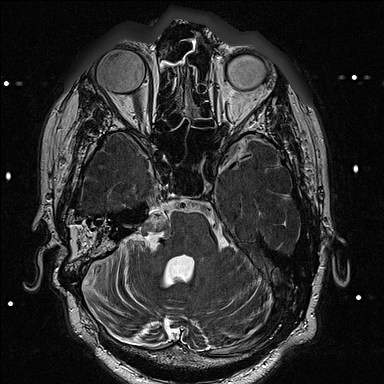
MRI through the posterior fossa, axial plane, 1.5 T. 43-year-old male patient; planning study for stereotactic radiosurgery. Anterior is up and the patient's left is on the viewer's right.
Slice 25 of 40, T2-weighted 3D turbo spin-echo (1.5 mm spacing, numbered from below).
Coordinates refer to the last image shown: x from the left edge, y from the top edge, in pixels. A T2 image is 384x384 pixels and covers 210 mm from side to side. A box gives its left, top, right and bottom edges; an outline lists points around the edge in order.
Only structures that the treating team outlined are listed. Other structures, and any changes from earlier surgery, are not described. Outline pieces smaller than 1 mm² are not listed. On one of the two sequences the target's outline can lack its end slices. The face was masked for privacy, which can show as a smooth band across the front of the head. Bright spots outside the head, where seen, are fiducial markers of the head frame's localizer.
Right vestibular schwannoma: outline (172,233), (166,239), (163,237), (162,233), (147,233), (146,236), (143,236), (140,231), (140,226), (150,213), (157,210), (162,211), (166,215), (170,221). On this slice it is 18 mm along its longest axis and 15 mm across. Its signal is lower than that of CSF on this sequence.
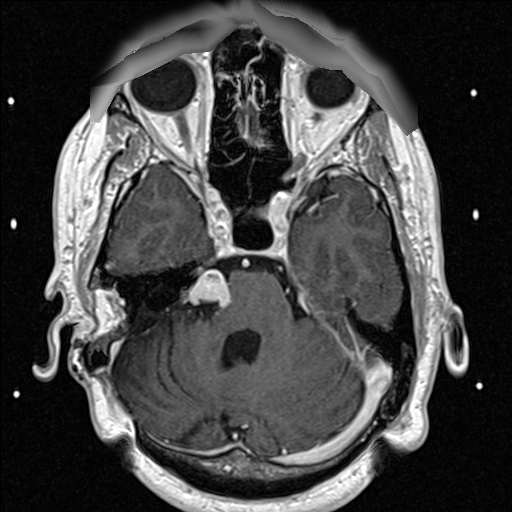
Post-gadolinium T1-weighted image at about the same level (slice 61 of 120).
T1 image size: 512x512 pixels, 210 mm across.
Schwannoma, outline (190,302), (188,297), (189,291), (202,273), (212,269), (217,270), (222,273), (228,284), (231,303), (224,308), (219,306), (218,301), (199,300), (197,305). On this slice it is 18 mm along its longest axis and 16 mm across. It enhances and is brighter than brain.
This level passes through the upper part of the tumor, which is 24 mm tall in all.